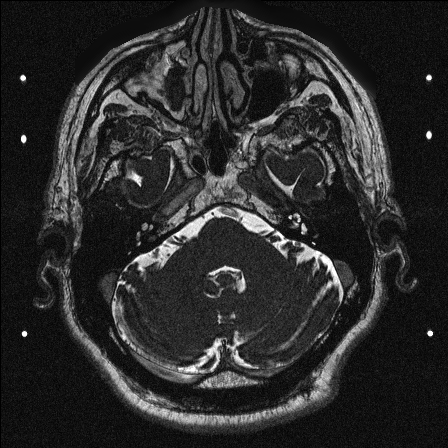
MRI through the posterior fossa, axial plane, 1.5 T. 62-year-old man; planning study for stereotactic radiosurgery. Anterior is up and the patient's left is on the viewer's right.
CISS, slice 37 of 80 (counted upward, 1 mm apart).
Findings:
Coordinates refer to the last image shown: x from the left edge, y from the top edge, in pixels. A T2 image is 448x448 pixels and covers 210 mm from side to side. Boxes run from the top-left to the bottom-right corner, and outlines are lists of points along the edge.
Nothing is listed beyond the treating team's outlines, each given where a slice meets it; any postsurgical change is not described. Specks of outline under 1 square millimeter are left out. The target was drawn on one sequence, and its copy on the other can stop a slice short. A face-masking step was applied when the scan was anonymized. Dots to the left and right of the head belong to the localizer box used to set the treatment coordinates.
Right cochlea: 2 parts, box (x1=142 y1=222 x2=148 y2=231); box (x1=149 y1=224 x2=153 y2=230).
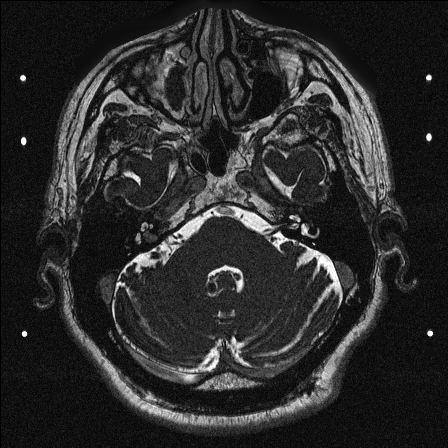
CISS, one slice higher (38/80).
There is a right-sided vestibular schwannoma, box (x1=145 y1=233 x2=168 y2=243). On this slice it is 11 mm along its longest axis and 5.4 mm across.
Right cochlea: box (x1=141 y1=222 x2=153 y2=232).
Summary:
These levels pass through the lower part of a right vestibular schwannoma that spans 7 mm from bottom to top.
Over all slices, the tumor's outline comes within 1 mm of the cochlea's.